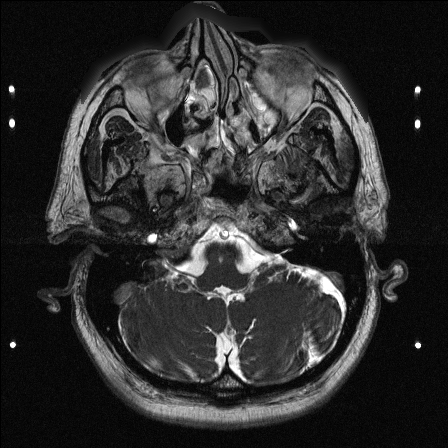
MRI through the posterior fossa, axial plane, 1.5 T. 69-year-old man; planning study for stereotactic radiosurgery. Anterior is up and the patient's left is on the viewer's right.
High-resolution T2-weighted (CISS) image, slice 19/80 from the bottom; slice spacing 1.5 mm.
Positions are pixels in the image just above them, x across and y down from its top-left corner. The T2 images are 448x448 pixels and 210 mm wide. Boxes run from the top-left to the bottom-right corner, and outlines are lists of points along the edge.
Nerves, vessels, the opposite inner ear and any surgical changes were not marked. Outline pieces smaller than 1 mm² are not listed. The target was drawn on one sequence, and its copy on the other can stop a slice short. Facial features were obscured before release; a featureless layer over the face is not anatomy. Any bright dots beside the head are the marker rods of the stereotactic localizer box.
The tumor's outline lies higher up; there is none on this slice.
Left cochlea: box left=295, top=233, right=306, bottom=240.
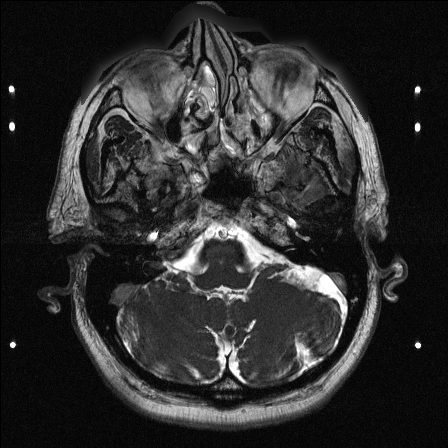
Next slice up, high-resolution T2-weighted (CISS) (20 of 80).
Left cochlea: box left=294, top=231, right=311, bottom=242.
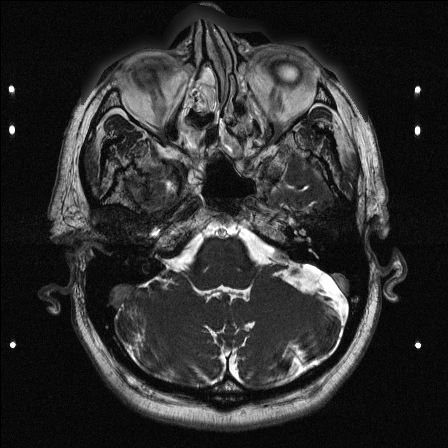
Next slice up, high-resolution T2-weighted (CISS) (21 of 80).
Left vestibular schwannoma (acoustic neuroma): box left=274, top=249, right=286, bottom=260. It measures 6 x 5.6 mm on this slice (longest diameter and the width at right angles to it).
Left cochlea: 3 parts, box left=298, top=228, right=306, bottom=236; box left=306, top=237, right=311, bottom=243; box left=293, top=229, right=298, bottom=235.
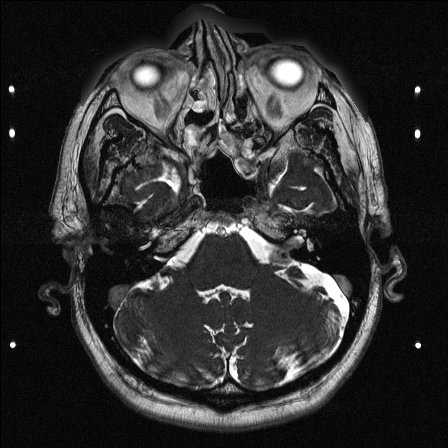
Next slice up, high-resolution T2-weighted (CISS) (22 of 80).
Tumor: outline [299, 242], [299, 245], [288, 252], [292, 260], [290, 263], [287, 264], [279, 265], [271, 262], [270, 256], [273, 247], [278, 245], [280, 247], [282, 246], [293, 237]. It measures 16 x 11 mm on this slice (longest diameter and the width at right angles to it). Compared with the bright fluid it appears gray.
Left cochlea: box left=293, top=229, right=307, bottom=237.
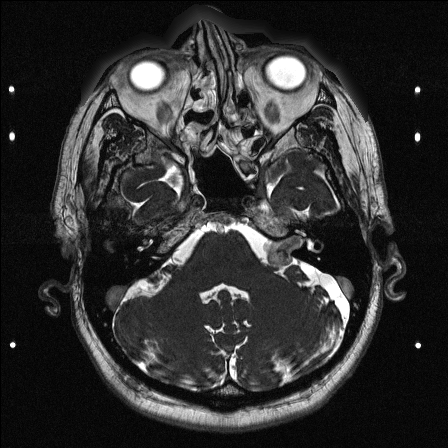
Next slice up, high-resolution T2-weighted (CISS) (23 of 80).
Tumor: box left=267, top=237, right=301, bottom=268. It measures 18 x 13 mm on this slice (longest diameter and the width at right angles to it). Compared with the bright fluid it appears gray.
Left cochlea: box left=294, top=229, right=307, bottom=237.
These levels pass through the lower part of the tumor, which is 15 mm tall in all.
The shortest distance from the tumor to the cochlea, over all slices, is 1.6 mm.